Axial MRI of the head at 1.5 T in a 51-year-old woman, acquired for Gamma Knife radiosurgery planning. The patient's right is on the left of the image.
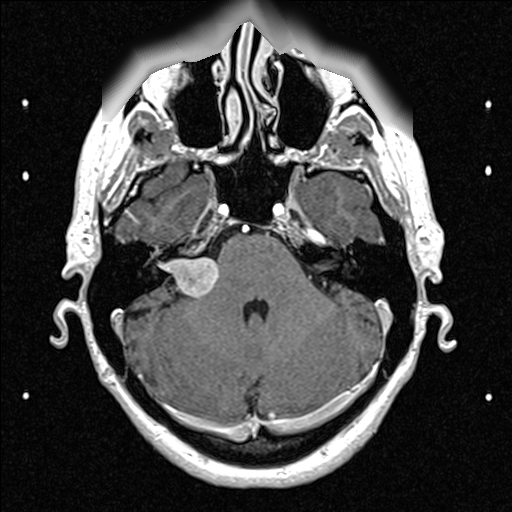
Slice 46 of 160, contrast-enhanced T1-weighted 3D gradient-echo (1 mm spacing, numbered from below).
FINDINGS:
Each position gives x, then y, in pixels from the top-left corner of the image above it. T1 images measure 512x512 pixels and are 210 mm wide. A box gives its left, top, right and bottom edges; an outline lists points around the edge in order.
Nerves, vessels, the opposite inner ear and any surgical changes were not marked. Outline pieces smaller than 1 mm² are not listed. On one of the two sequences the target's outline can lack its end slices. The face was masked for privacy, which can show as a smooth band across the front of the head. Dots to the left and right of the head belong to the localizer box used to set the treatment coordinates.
Vestibular schwannoma on the right, box x1=162, y1=258, x2=219, y2=298. Longest in-plane diameter 24 mm, perpendicular width 17 mm. The lesion enhances fairly homogeneously.
IMPRESSION:
This level passes through the middle part of a right vestibular schwannoma that spans 19 mm from bottom to top.